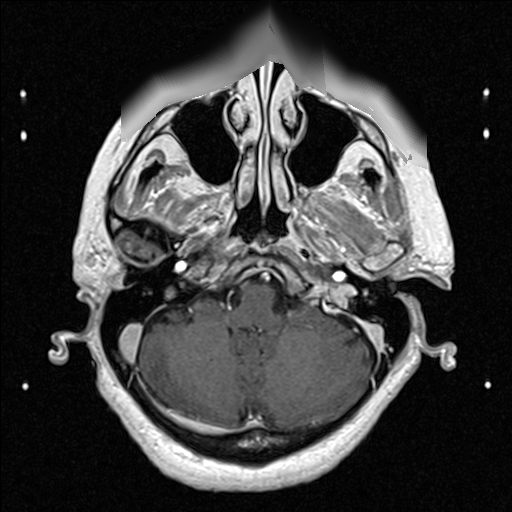
75-year-old female patient. Axial 1.5 T MRI through the skull base and posterior fossa, done to plan Gamma Knife treatment; right side of the patient on the left.
Contrast-enhanced T1-weighted, slice 34 of 120 (counted upward, 1.5 mm apart).
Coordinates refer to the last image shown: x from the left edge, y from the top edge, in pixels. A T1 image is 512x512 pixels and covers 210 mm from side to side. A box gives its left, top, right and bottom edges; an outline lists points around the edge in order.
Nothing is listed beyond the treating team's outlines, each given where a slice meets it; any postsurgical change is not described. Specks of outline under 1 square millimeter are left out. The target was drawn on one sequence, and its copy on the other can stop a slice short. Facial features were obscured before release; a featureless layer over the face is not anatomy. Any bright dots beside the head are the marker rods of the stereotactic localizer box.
Left acoustic neuroma (vestibular schwannoma): box [311, 300, 318, 305]. It measures 3.4 x 2.1 mm on this slice (longest diameter and the width at right angles to it). The lesion enhances. This slice clips the lower edge of the tumor.
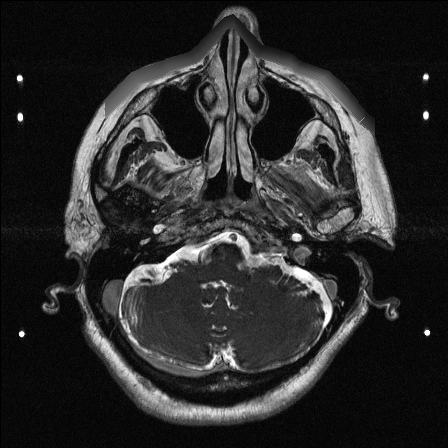
CISS, slice 26 of 80 (counted upward, 1.5 mm apart).
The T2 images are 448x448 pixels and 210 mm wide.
Schwannoma, outline (279, 263), (274, 265), (269, 264), (269, 263), (264, 260), (263, 255), (267, 253), (268, 251), (275, 252), (279, 259). It measures 8.4 x 6.4 mm on this slice (longest diameter and the width at right angles to it).
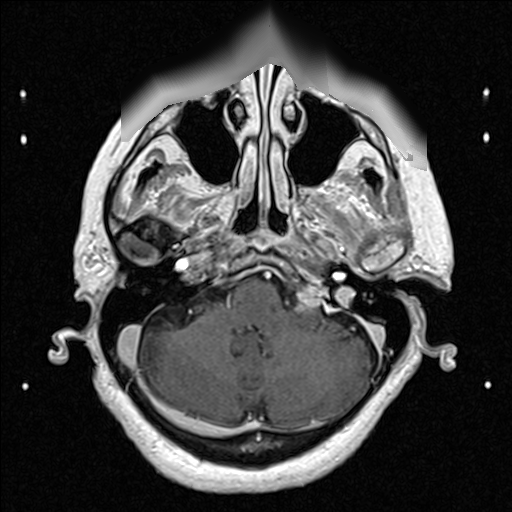
Nearly the same level, contrast-enhanced T1-weighted, slice 35/120.
Schwannoma, outline (297, 293), (304, 291), (304, 288), (307, 288), (314, 291), (320, 299), (319, 306), (313, 308), (306, 307), (306, 305), (298, 299), (297, 295). It measures 10 x 7.7 mm on this slice (longest diameter and the width at right angles to it). The lesion enhances fairly homogeneously.
These levels pass through the lower part of a left acoustic neuroma (vestibular schwannoma) that spans 24 mm from bottom to top.